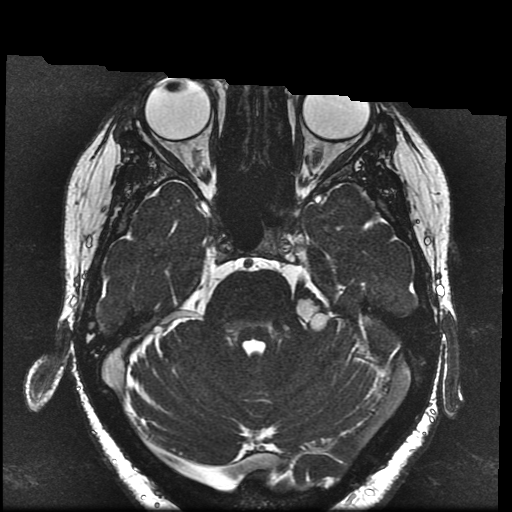
Routine clinical MRI of the inner ear region (axial, 1.5 T), woman; right side of the patient on the left.
FIESTA, slice 44 of 64 (counted upward, 0.5 mm apart).
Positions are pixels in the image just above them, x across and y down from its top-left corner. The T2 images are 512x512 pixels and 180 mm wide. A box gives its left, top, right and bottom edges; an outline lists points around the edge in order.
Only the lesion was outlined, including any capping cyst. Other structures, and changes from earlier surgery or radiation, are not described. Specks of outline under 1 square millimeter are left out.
Left vestibular schwannoma: box {"x1": 294, "y1": 289, "x2": 331, "y2": 334}. It measures 17 x 11 mm on this slice (longest diameter and the width at right angles to it).
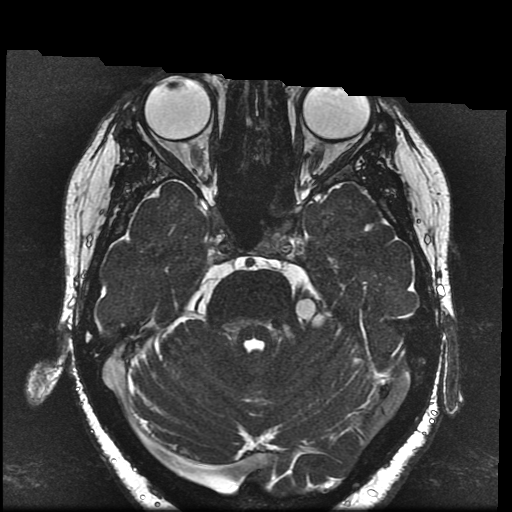
1 mm higher: slice 46/64.
The tumor on this image: box {"x1": 294, "y1": 289, "x2": 327, "y2": 331}. It measures 16 x 10 mm on this slice (longest diameter and the width at right angles to it).
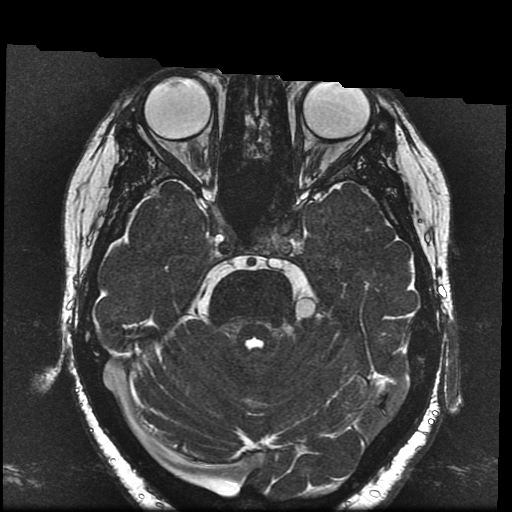
1 mm higher: slice 48/64.
The tumor on this image: box {"x1": 294, "y1": 298, "x2": 317, "y2": 320}. It measures 9.1 x 8.5 mm on this slice (longest diameter and the width at right angles to it).
These levels pass through the upper part of a left vestibular schwannoma that spans 23 mm from bottom to top.